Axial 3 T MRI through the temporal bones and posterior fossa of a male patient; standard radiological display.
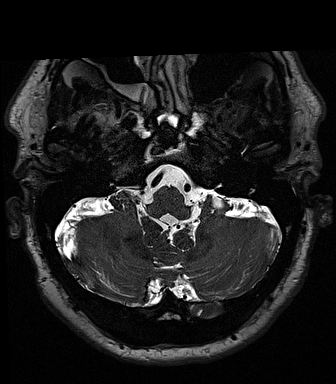
High-resolution T2-weighted (SPACE), slice 14 of 60 (counted upward, 0.5 mm apart).
FINDINGS:
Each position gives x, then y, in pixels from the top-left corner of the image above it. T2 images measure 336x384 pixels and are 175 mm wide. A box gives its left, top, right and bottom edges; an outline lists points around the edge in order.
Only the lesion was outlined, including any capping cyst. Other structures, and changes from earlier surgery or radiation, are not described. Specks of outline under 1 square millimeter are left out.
Vestibular schwannoma on the left, box (x1=212 y1=196 x2=226 y2=208). On this slice it is 7.7 mm along its longest axis and 6.3 mm across.
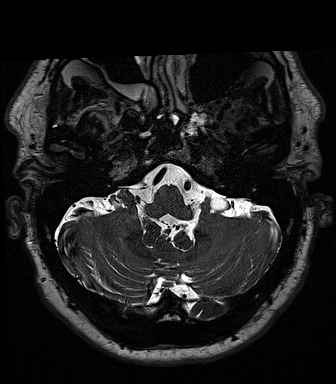
1 mm higher: slice 16/60.
Tumor: box (x1=205 y1=191 x2=230 y2=210). On this slice it is 15 mm along its longest axis and 8.3 mm across.
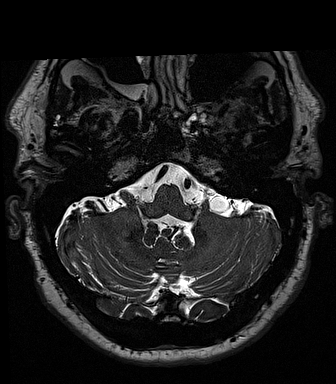
1 mm higher: slice 18/60.
Tumor: box (x1=202 y1=186 x2=229 y2=213). On this slice it is 17 mm along its longest axis and 11 mm across.
Impression:
These levels pass through the lower part of a left vestibular schwannoma that spans 20 mm from bottom to top.